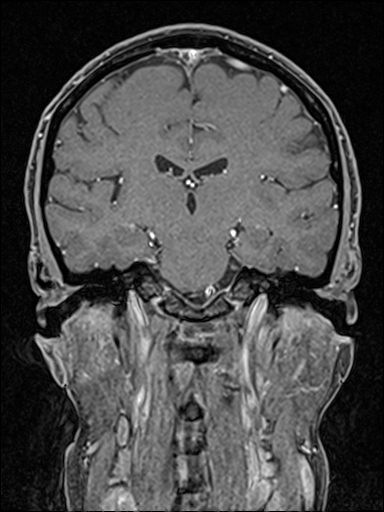
Routine MRI of the internal auditory meatuses and cerebellopontine angles, coronal plane, 1.5 T, female patient. The patient's left is on the viewer's right.
Contrast-enhanced T1-weighted, slice 15 of 36 (counted from the front, 0.9 mm apart).
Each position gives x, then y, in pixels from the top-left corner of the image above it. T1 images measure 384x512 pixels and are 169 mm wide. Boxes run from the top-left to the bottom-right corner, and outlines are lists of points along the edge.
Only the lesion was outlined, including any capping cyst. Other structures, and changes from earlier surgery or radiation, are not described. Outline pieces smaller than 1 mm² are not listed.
Vestibular schwannoma on the left, box left=252, top=281, right=258, bottom=284. It measures 2.9 x 1.9 mm on this slice (longest diameter and the width at right angles to it). This is the most anterior slice with a tumor outline.
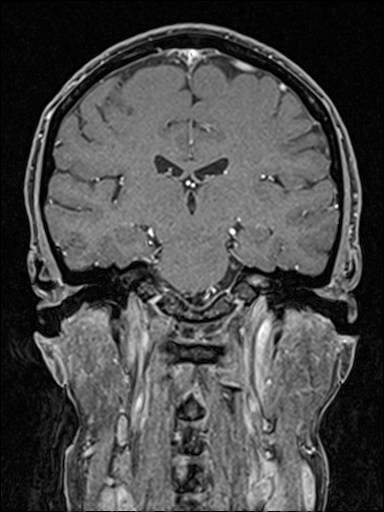
Slice 16 of 36, 0.9 mm further back.
The tumor on this image: outline [249, 277], [248, 282], [254, 286], [264, 286], [262, 285], [262, 282], [263, 282], [263, 280], [267, 279], [265, 277], [262, 277], [261, 275], [255, 275], [255, 276]. It measures 8.5 x 5.5 mm on this slice (longest diameter and the width at right angles to it).
These levels pass through the front part of a left vestibular schwannoma that spans 16 mm from front to back.